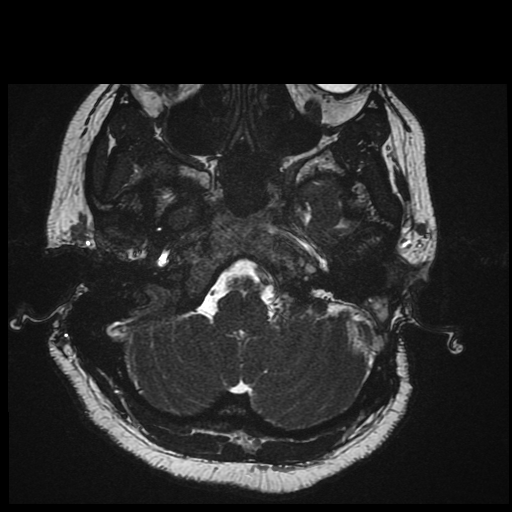
Axial 1.5 T MRI through the temporal bones and posterior fossa of a female patient; standard radiological display.
Heavily T2-weighted 3D FIESTA image, slice 21/64 from the bottom; slice spacing 0.5 mm.
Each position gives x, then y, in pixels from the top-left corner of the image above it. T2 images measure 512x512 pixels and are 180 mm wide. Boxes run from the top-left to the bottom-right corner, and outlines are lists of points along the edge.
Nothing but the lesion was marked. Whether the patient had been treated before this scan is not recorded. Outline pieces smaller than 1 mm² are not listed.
On the patient's left side there is a vestibular schwannoma: box left=290, top=284, right=311, bottom=302. Longest in-plane diameter 8 mm, perpendicular width 5.7 mm. Its signal is lower than that of CSF on this sequence. This slice clips the lower edge of the tumor.
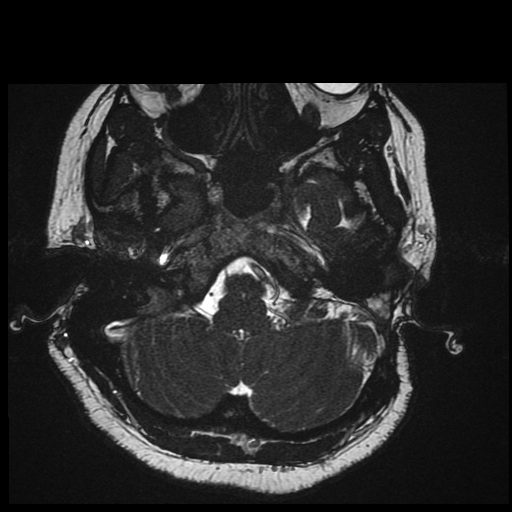
Slice 23 of 64, 1 mm higher.
Tumor: box left=285, top=284, right=315, bottom=303. Longest in-plane diameter 10 mm, perpendicular width 6.9 mm.
These levels pass through the lower part of a left vestibular schwannoma that spans 15 mm from bottom to top.